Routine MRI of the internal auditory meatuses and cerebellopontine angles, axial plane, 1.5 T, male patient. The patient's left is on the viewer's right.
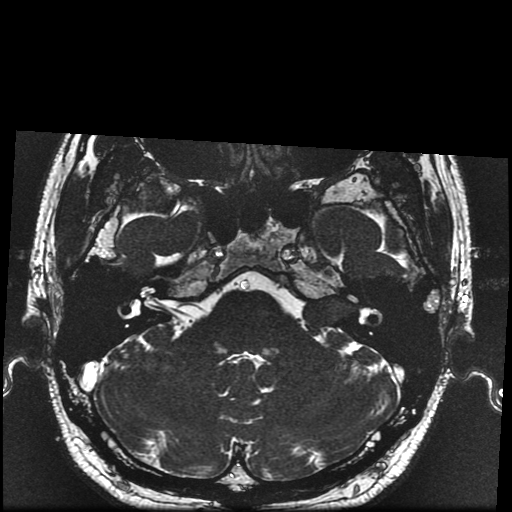
Slice 28 of 56, high-resolution T2-weighted (FIESTA) (0.5 mm spacing, numbered from below).
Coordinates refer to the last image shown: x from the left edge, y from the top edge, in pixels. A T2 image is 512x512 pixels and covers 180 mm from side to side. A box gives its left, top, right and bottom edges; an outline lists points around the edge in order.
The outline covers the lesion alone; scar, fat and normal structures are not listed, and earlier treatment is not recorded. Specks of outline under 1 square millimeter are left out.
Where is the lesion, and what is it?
On the patient's left side there is a vestibular schwannoma (acoustic neuroma): outline (362 306), (353 304), (346 298), (340 296), (331 296), (304 305), (303 318), (316 328), (329 327), (340 321), (342 318), (359 314). Longest in-plane diameter 21 mm, perpendicular width 10 mm. It is darker than the cerebrospinal fluid.
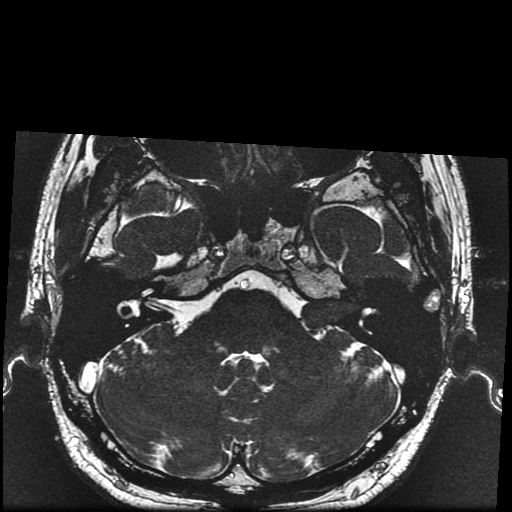
Slice 30 of 56.
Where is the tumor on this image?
Schwannoma, outline (301 318), (308 328), (318 329), (329 324), (335 324), (346 317), (357 313), (361 309), (361 305), (349 304), (340 300), (314 301), (302 306). Longest in-plane diameter 22 mm, perpendicular width 9.9 mm. Its signal is lower than that of CSF on this sequence.
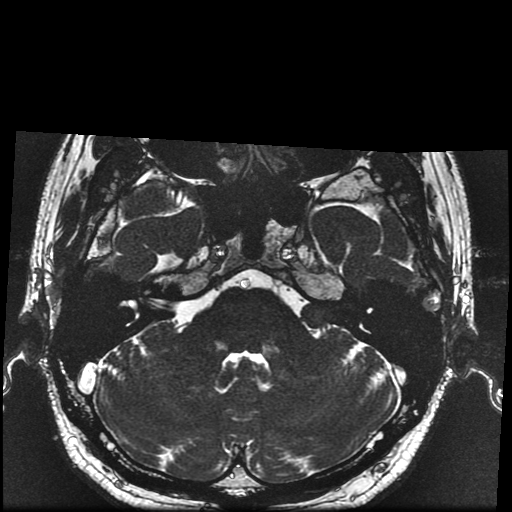
Slice 32 of 56.
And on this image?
Schwannoma, outline (301 317), (311 328), (322 328), (324 326), (327 326), (329 323), (334 323), (335 317), (338 314), (349 312), (354 308), (354 303), (308 303), (302 307). Longest in-plane diameter 19 mm, perpendicular width 9.7 mm. Its signal is lower than that of CSF on this sequence.
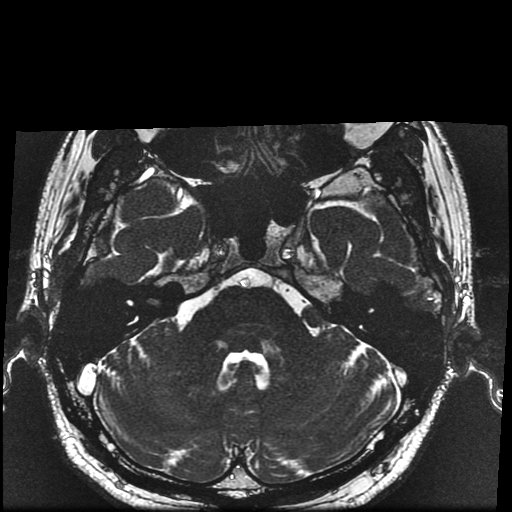
Slice 34 of 56.
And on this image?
Schwannoma, outline (307 306), (303 309), (303 319), (306 321), (308 327), (310 329), (317 329), (317 327), (321 323), (322 314), (319 312), (319 310), (313 308), (312 306). Longest in-plane diameter 8.8 mm, perpendicular width 6.8 mm. It is darker than the cerebrospinal fluid.
These levels pass through the middle part of the tumor, which is 9.5 mm tall in all.